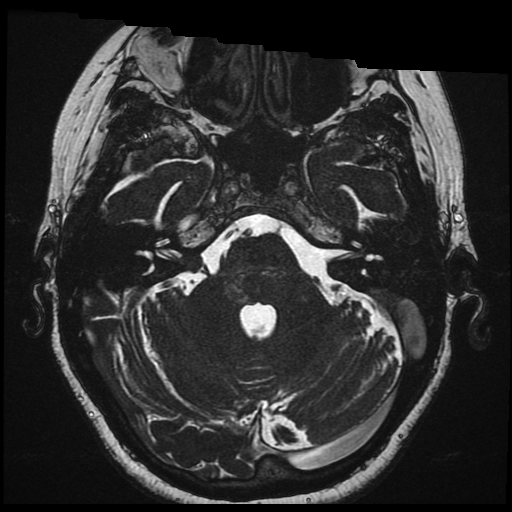
Routine MRI of the internal auditory meatuses and cerebellopontine angles, axial plane, 1.5 T, female patient. The patient's left is on the viewer's right. The slices are somewhat oblique; heights and depths follow the stack.
FIESTA, slice 37 of 64 (counted upward, 0.5 mm apart).
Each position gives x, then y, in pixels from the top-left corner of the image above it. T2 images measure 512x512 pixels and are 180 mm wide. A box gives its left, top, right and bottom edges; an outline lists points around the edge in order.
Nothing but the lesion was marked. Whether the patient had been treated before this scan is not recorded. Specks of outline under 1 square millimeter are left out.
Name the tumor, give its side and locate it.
There is a right-sided vestibular schwannoma, box x1=180, y1=252, x2=203, y2=273. Longest in-plane diameter 8.3 mm, perpendicular width 7.1 mm. Compared with the bright fluid it appears gray.
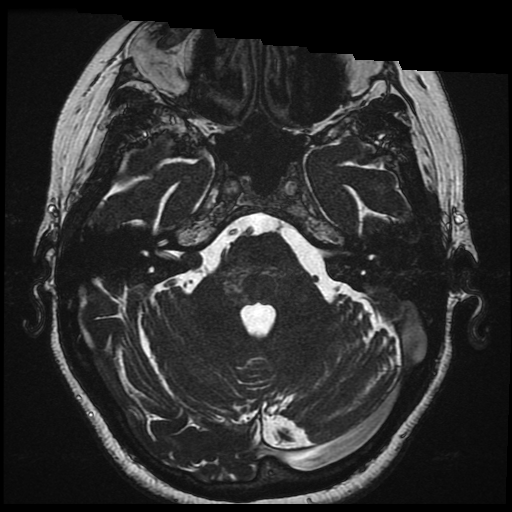
Slice 39 of 64, 1 mm higher.
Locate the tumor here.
Schwannoma, box x1=181, y1=251, x2=202, y2=270. Longest in-plane diameter 8 mm, perpendicular width 7 mm. It is darker than the cerebrospinal fluid.
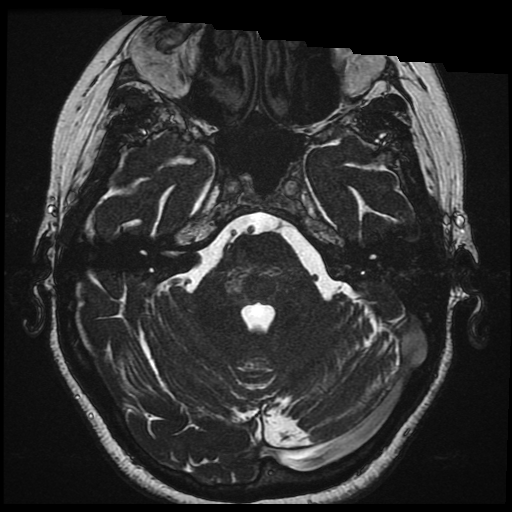
Slice 41 of 64, 1 mm higher.
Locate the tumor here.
Schwannoma, box x1=177, y1=251, x2=201, y2=266. Longest in-plane diameter 8.5 mm, perpendicular width 5.4 mm.
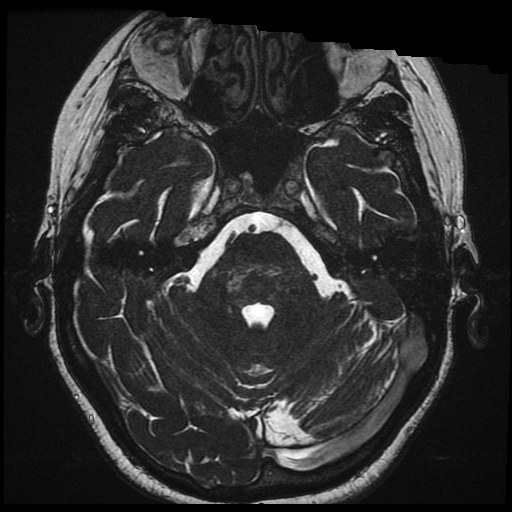
Slice 43 of 64, 1 mm higher.
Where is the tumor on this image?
Schwannoma, box x1=183, y1=253, x2=199, y2=260. Longest in-plane diameter 5.7 mm, perpendicular width 2.6 mm. The tumor's outline ends on this slice.
These levels pass through the upper part of the tumor, which is 6.5 mm tall in all.